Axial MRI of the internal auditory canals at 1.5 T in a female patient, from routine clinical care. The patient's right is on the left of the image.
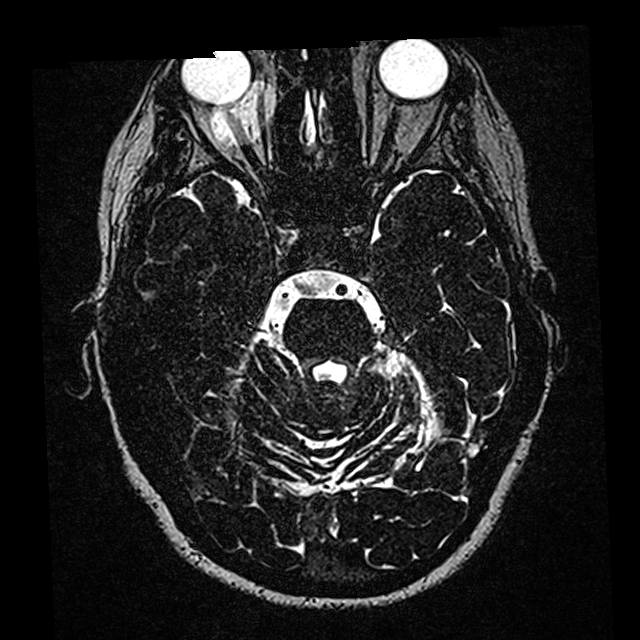
Slice 75 of 80, T2-weighted 3D SPACE (0.6 mm spacing, numbered from below).
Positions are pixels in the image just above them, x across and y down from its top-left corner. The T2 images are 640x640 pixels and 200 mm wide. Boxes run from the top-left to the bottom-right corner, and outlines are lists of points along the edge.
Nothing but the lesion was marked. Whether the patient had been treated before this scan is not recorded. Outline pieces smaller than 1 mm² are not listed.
There is a left-sided vestibular schwannoma (acoustic neuroma), outline (383, 332), (382, 342), (386, 343), (386, 345), (389, 346), (391, 349), (398, 350), (400, 352), (406, 351), (406, 347), (403, 344), (402, 340), (397, 336), (397, 334), (394, 332), (394, 330), (392, 329), (391, 326). It measures 9.3 x 5.6 mm on this slice (longest diameter and the width at right angles to it). Compared with the bright fluid it appears gray.
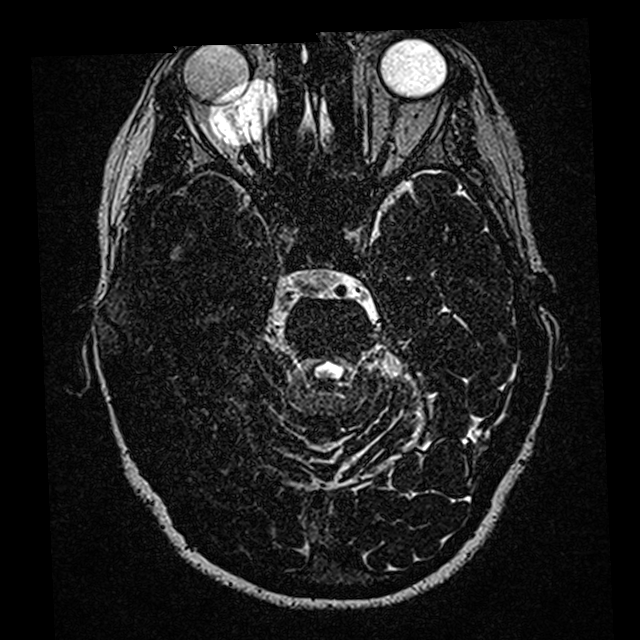
Slice 77 of 80.
The tumor on this image: outline (384, 326), (380, 332), (380, 343), (384, 346), (384, 348), (391, 355), (393, 355), (395, 357), (399, 357), (400, 355), (397, 351), (394, 338), (393, 338), (392, 334), (388, 331), (388, 329). It measures 11 x 4.6 mm on this slice (longest diameter and the width at right angles to it). This is the highest slice with a tumor outline.
These levels pass through the upper part of a left vestibular schwannoma (acoustic neuroma) that spans 22 mm from bottom to top.